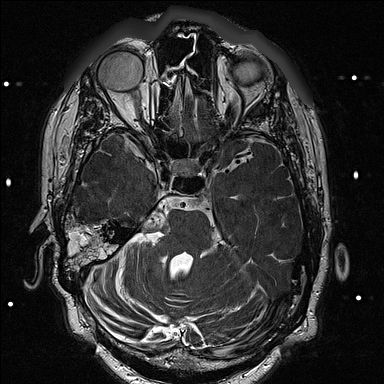
Axial MRI of the head at 1.5 T in a 43-year-old male patient, acquired for Gamma Knife radiosurgery planning. The patient's right is on the left of the image.
Slice 27 of 40, thin-slice T2-weighted TSE (1.5 mm spacing, numbered from below).
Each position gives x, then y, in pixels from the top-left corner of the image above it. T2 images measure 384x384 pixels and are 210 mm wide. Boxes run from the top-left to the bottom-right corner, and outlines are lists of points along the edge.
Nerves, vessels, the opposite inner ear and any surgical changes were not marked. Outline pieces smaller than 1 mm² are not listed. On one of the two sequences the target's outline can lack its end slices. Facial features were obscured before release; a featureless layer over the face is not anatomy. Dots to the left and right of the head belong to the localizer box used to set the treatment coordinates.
Acoustic neuroma (vestibular schwannoma) on the right, box x1=141, y1=211, x2=170, y2=235. It measures 16 x 15 mm on this slice (longest diameter and the width at right angles to it).
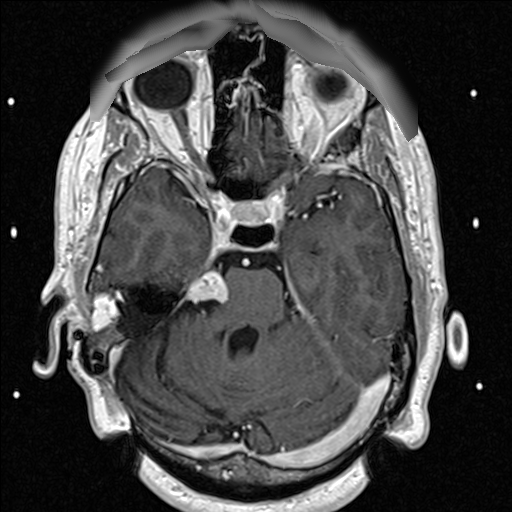
Nearly the same level, contrast-enhanced T1-weighted, slice 63/120.
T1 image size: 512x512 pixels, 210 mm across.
Tumor: box x1=189, y1=271, x2=228, y2=304. It measures 16 x 15 mm on this slice (longest diameter and the width at right angles to it). It is bright after contrast.
This level passes through the upper part of a right acoustic neuroma (vestibular schwannoma) that spans 24 mm from bottom to top.